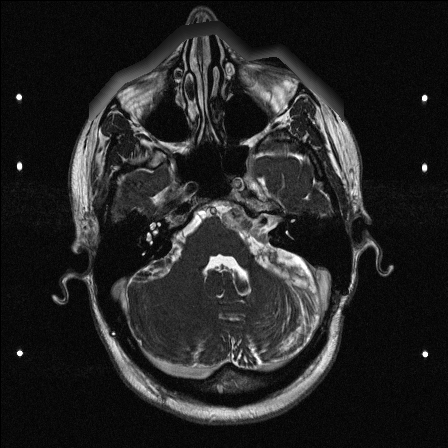
Axial MRI of the head at 1.5 T in a 27-year-old female patient, acquired for Gamma Knife radiosurgery planning. The patient's right is on the left of the image.
Slice 28 of 80, thin-slice T2-weighted CISS (1.5 mm spacing, numbered from below).
FINDINGS:
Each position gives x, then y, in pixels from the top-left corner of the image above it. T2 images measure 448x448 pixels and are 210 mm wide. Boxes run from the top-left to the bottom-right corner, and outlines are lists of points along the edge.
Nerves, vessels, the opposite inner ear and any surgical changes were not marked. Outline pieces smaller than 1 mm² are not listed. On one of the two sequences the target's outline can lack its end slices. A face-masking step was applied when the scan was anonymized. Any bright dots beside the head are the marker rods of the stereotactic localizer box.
Left vestibular schwannoma: outline [269, 243], [263, 244], [259, 242], [246, 233], [231, 227], [222, 222], [221, 215], [234, 208], [244, 211], [247, 215], [252, 218], [258, 218], [262, 214], [265, 214], [266, 218], [262, 222], [265, 225], [263, 228], [265, 231], [268, 231]. On this slice it is 26 mm along its longest axis and 13 mm across. Its signal is lower than that of CSF on this sequence.
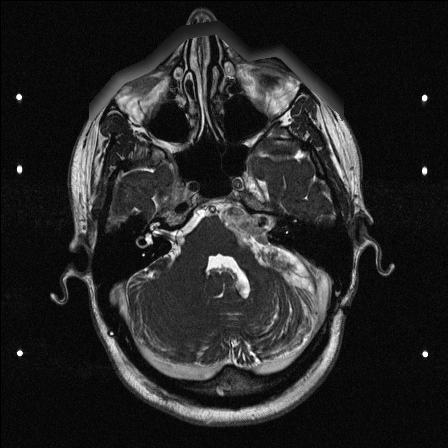
Slice 29 of 80, thin-slice T2-weighted CISS.
The tumor on this image: outline [268, 244], [266, 245], [259, 243], [246, 233], [222, 221], [223, 212], [230, 208], [235, 208], [245, 210], [250, 215], [261, 215], [267, 217], [269, 222], [266, 227]. On this slice it is 26 mm along its longest axis and 14 mm across. It is darker than the cerebrospinal fluid.
Summary:
These levels pass through the middle part of a left vestibular schwannoma that spans 22 mm from bottom to top.